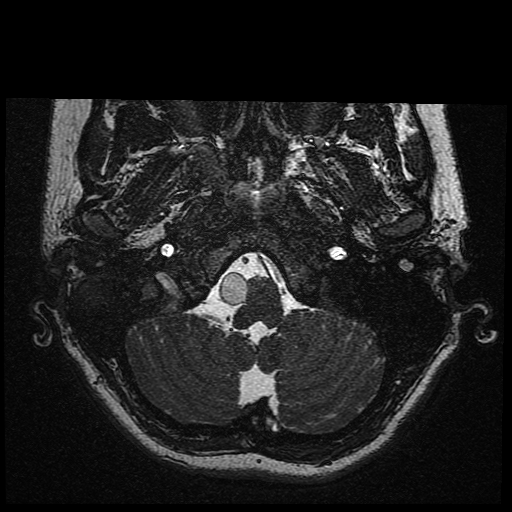
Axial MRI of the internal auditory canals at 1.5 T in a female patient, from routine clinical care. The patient's right is on the left of the image.
Slice 15 of 96, heavily T2-weighted 3D FIESTA (0.4 mm spacing, numbered from below).
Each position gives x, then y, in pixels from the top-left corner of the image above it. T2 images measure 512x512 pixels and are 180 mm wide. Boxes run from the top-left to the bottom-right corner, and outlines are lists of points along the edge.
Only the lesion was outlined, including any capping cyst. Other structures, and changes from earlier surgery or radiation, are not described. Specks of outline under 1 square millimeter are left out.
On the patient's right side there is an acoustic neuroma (vestibular schwannoma): box left=220, top=273, right=248, bottom=304. On this slice it is 12 mm along its longest axis and 11 mm across. It is darker than the cerebrospinal fluid.
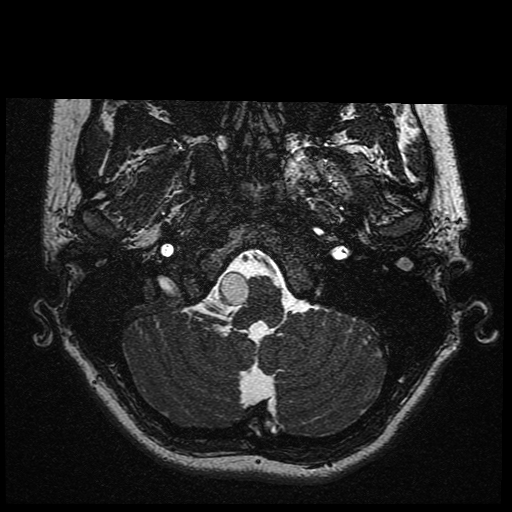
Slice 18 of 96.
Schwannoma, box left=220, top=273, right=249, bottom=305. On this slice it is 13 mm along its longest axis and 12 mm across.
These levels pass through the lower part of the tumor, which is 33 mm tall in all.